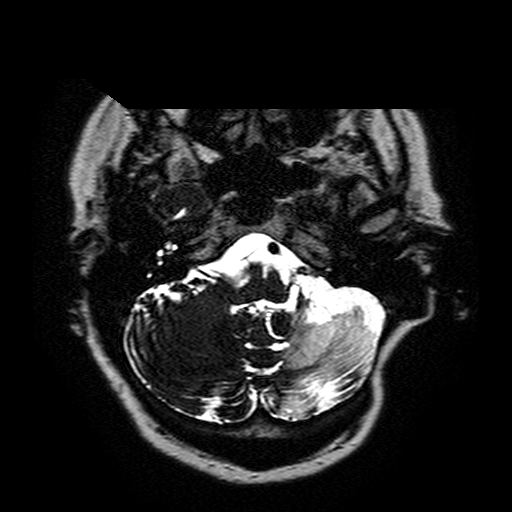
Routine clinical MRI of the inner ear region (axial, 1.5 T), female patient; right side of the patient on the left.
Heavily T2-weighted, slice 30 of 72 (counted upward, 0.6 mm apart).
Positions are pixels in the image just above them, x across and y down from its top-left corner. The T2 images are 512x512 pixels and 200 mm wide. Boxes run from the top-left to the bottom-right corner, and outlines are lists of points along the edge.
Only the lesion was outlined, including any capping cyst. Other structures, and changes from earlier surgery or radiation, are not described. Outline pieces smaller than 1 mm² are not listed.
Vestibular schwannoma on the left, box x1=297, y1=266, x2=321, y2=277. Longest in-plane diameter 9.6 mm, perpendicular width 3.8 mm.
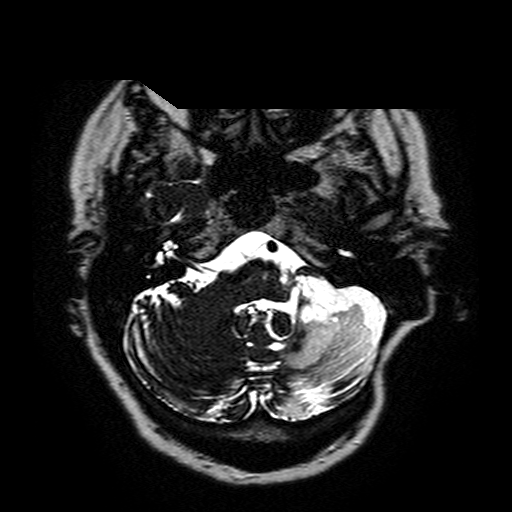
Slice 32 of 72, 1.2 mm higher.
The tumor on this image: outline (x=295, y=272), (x=296, y=277), (x=298, y=277), (x=299, y=275), (x=317, y=276), (x=317, y=277), (x=320, y=276), (x=320, y=274), (x=318, y=273), (x=318, y=271), (x=316, y=269), (x=307, y=268), (x=307, y=267), (x=299, y=267), (x=298, y=271). Longest in-plane diameter 9.8 mm, perpendicular width 4.5 mm.
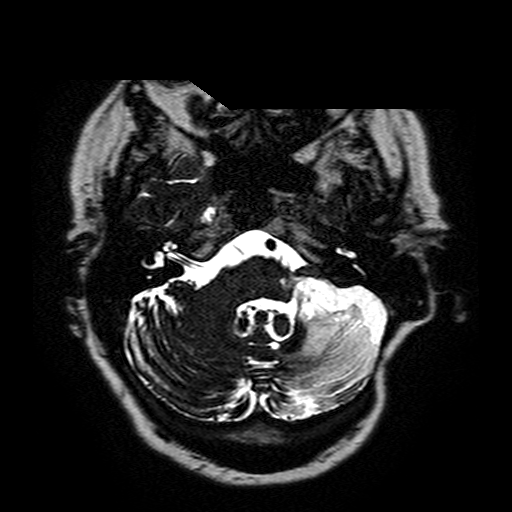
Slice 34 of 72, 1.2 mm higher.
The tumor on this image: outline (x=294, y=273), (x=295, y=275), (x=303, y=275), (x=303, y=276), (x=308, y=276), (x=308, y=277), (x=317, y=277), (x=317, y=276), (x=322, y=276), (x=323, y=275), (x=322, y=272), (x=318, y=268), (x=316, y=268), (x=314, y=266), (x=301, y=266). Longest in-plane diameter 11 mm, perpendicular width 4.4 mm. Compared with the bright fluid it appears gray.
These levels pass through the lower part of a left vestibular schwannoma that spans 19 mm from bottom to top.